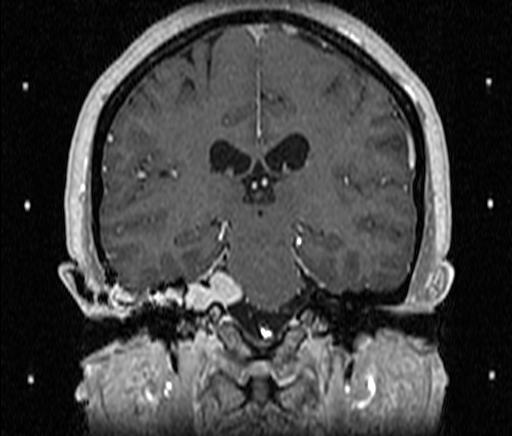
Stereotactic planning MRI (1.5 T), 43-year-old female patient, reformatted in the coronal plane from axial slices. Superior is up; the patient's left is on the viewer's right.
T1-weighted with contrast, coronal plane 1 of 3, front to back.
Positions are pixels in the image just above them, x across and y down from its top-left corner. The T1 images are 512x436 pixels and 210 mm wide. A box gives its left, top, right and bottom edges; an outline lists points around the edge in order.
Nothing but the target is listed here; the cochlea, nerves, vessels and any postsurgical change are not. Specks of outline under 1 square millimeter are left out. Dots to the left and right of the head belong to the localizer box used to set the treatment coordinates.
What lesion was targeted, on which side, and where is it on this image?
Right vestibular schwannoma: box left=186, top=270, right=242, bottom=310. It measures 23 mm from side to side and 16 mm from top to bottom in this plane. The lesion enhances fairly homogeneously.
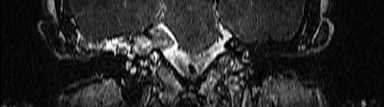
The same plane, T2-weighted 3D turbo spin-echo.
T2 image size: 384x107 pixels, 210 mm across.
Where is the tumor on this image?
The tumor on this image: box left=133, top=25, right=175, bottom=55. It measures 23 mm from side to side and 16 mm from top to bottom in this plane.
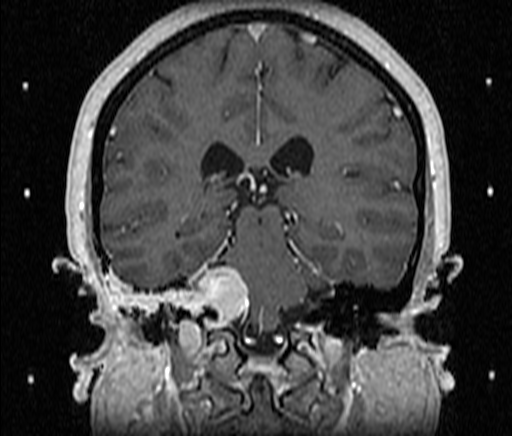
T1-weighted with contrast, coronal plane 2 of 3, front to back.
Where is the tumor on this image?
The tumor on this image: box left=190, top=266, right=248, bottom=321. It measures 24 mm from side to side and 23 mm from top to bottom in this plane. It enhances strongly and fairly evenly.
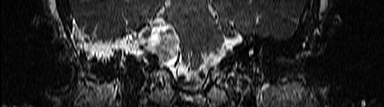
The same plane, T2-weighted 3D turbo spin-echo.
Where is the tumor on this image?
The tumor on this image: box left=136, top=22, right=180, bottom=64. It measures 24 mm from side to side and 23 mm from top to bottom in this plane.
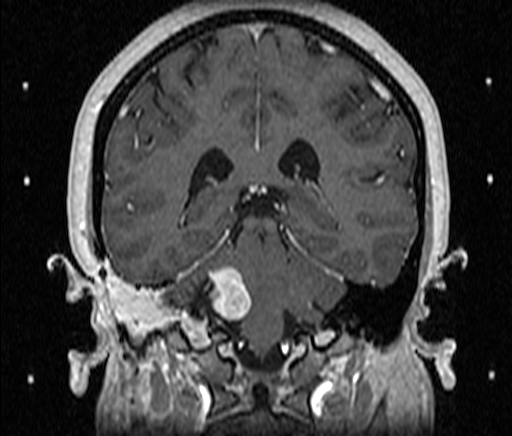
T1-weighted with contrast, coronal plane 3 of 3, front to back.
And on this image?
The tumor on this image: box left=208, top=266, right=250, bottom=320. It measures 17 mm from side to side and 22 mm from top to bottom in this plane.
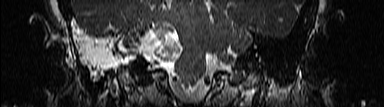
The same plane, T2-weighted 3D turbo spin-echo.
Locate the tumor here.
The tumor on this image: box left=150, top=22, right=181, bottom=63. It measures 17 mm from side to side and 22 mm from top to bottom in this plane.
From the outlines on all axial T1 slices, the tumor spans 27 mm from side to side, 20 mm from front to back and 24 mm from bottom to top; its volume is 4.5 cm³.